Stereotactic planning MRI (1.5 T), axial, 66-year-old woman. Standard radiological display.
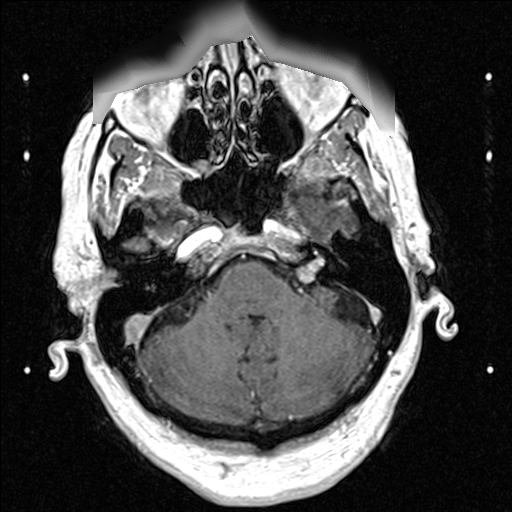
Slice 42 of 120, post-gadolinium T1-weighted (1.5 mm spacing, numbered from below).
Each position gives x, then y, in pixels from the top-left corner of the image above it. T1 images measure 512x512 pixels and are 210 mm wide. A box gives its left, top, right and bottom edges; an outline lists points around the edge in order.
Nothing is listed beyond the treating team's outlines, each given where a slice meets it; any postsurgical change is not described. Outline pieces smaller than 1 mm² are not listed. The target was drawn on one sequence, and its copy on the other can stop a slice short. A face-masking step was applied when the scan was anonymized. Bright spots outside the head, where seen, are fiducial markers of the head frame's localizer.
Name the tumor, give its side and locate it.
Vestibular schwannoma on the left, outline (325 261), (324 265), (319 268), (315 273), (314 280), (307 283), (300 280), (297 273), (298 269), (307 265), (315 260), (321 260). Longest in-plane diameter 13 mm, perpendicular width 7.5 mm. It enhances strongly and fairly evenly.
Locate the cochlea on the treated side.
Left cochlea: box {"x1": 318, "y1": 248, "x2": 328, "y2": 258}.
This level passes through the lower part of the tumor, which is 9 mm tall in all.
The shortest distance from the tumor to the cochlea, over all slices, is 1.5 mm.